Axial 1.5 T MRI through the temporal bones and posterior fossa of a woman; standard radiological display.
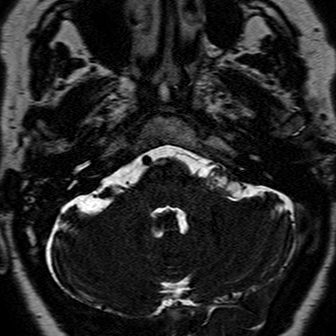
Heavily T2-weighted, slice 10 of 40 (counted upward, 0.7 mm apart).
Findings:
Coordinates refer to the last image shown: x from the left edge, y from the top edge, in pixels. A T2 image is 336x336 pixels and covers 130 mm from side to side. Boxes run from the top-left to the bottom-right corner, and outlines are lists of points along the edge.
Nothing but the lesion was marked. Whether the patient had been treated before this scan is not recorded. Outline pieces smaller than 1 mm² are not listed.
There is a left-sided vestibular schwannoma (acoustic neuroma), box x1=206, y1=169, x2=243, y2=198. Longest in-plane diameter 15 mm, perpendicular width 11 mm.
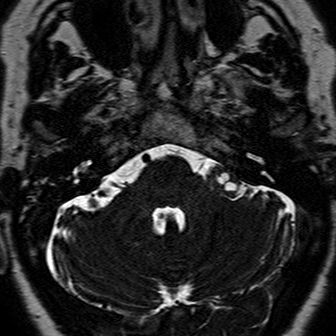
Slice 12 of 40, 1.4 mm higher.
Tumor: box x1=207, y1=166, x2=242, y2=198. Longest in-plane diameter 16 mm, perpendicular width 12 mm.
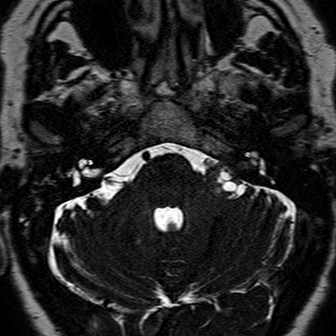
Slice 14 of 40, 1.4 mm higher.
Tumor: 2 parts, box x1=206, y1=163, x2=243, y2=198; box x1=237, y1=162, x2=248, y2=170.
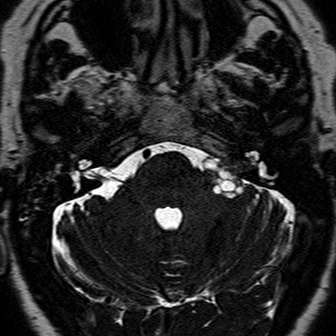
Slice 16 of 40, 1.4 mm higher.
Tumor: box x1=203, y1=157, x2=250, y2=200. Longest in-plane diameter 20 mm, perpendicular width 20 mm.
Summary:
These levels pass through the middle part of a left vestibular schwannoma (acoustic neuroma) that spans 20 mm from bottom to top.